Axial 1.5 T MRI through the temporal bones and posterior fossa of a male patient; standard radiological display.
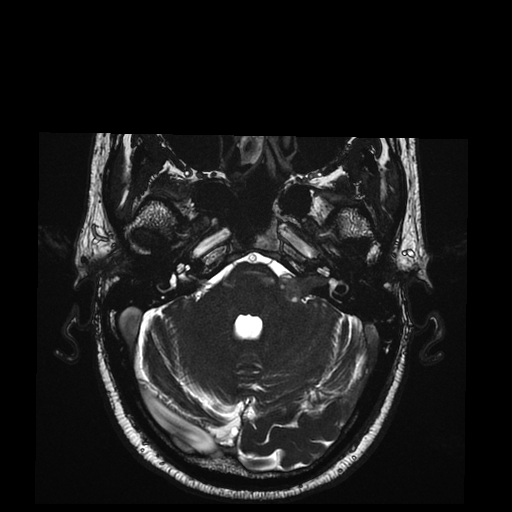
Slice 18 of 32, heavily T2-weighted 3D FIESTA (1.5 mm spacing, numbered from below).
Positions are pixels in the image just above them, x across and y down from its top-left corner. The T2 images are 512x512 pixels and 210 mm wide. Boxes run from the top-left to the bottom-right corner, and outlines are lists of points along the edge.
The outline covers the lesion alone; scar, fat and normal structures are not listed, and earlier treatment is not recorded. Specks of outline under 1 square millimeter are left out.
Left vestibular schwannoma: outline [279, 293], [283, 300], [290, 305], [296, 305], [312, 289], [326, 285], [327, 280], [325, 277], [320, 275], [300, 277], [294, 275], [293, 273], [286, 273], [280, 277], [278, 281]. It measures 20 x 14 mm on this slice (longest diameter and the width at right angles to it). It is darker than the cerebrospinal fluid.
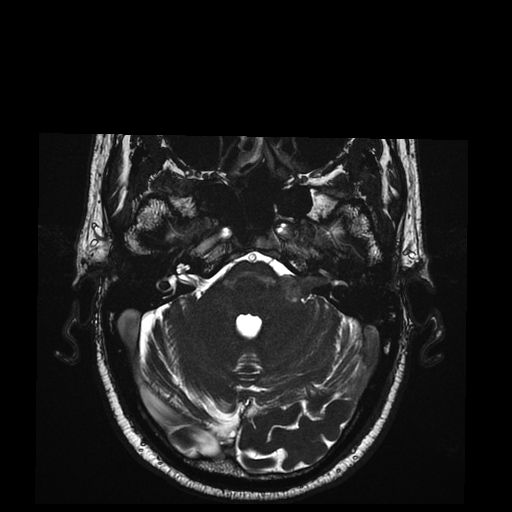
1.5 mm higher: slice 19/32.
Schwannoma, outline [280, 277], [280, 286], [283, 294], [293, 302], [300, 302], [303, 299], [307, 299], [310, 291], [329, 285], [329, 280], [327, 280], [326, 277], [320, 277], [317, 275], [307, 277], [283, 275]. It measures 20 x 12 mm on this slice (longest diameter and the width at right angles to it).
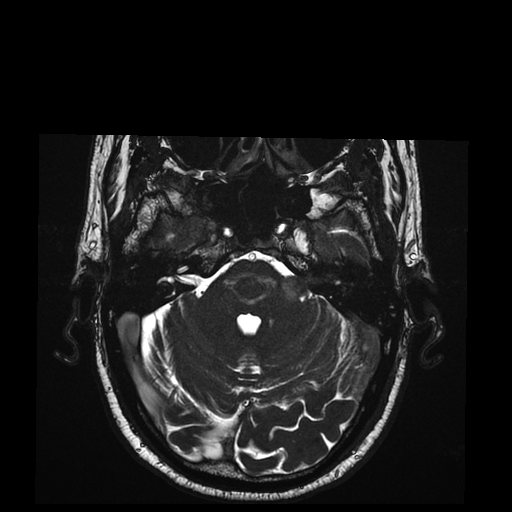
1.5 mm higher: slice 20/32.
Schwannoma, outline [332, 277], [315, 277], [310, 273], [303, 276], [285, 277], [281, 280], [281, 287], [283, 288], [283, 292], [286, 293], [288, 297], [292, 299], [300, 299], [303, 296], [307, 296], [308, 288], [311, 288], [313, 285], [332, 281]. It measures 21 x 10 mm on this slice (longest diameter and the width at right angles to it).
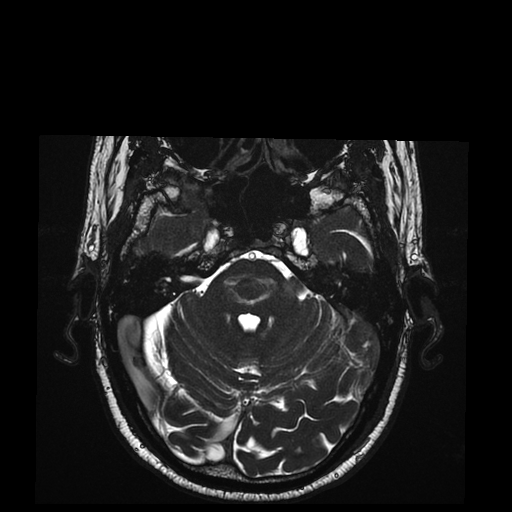
1.5 mm higher: slice 21/32.
Schwannoma, outline [295, 277], [291, 277], [291, 279], [284, 280], [284, 282], [283, 282], [284, 293], [288, 297], [293, 297], [295, 295], [298, 295], [300, 292], [302, 292], [304, 290], [304, 287], [301, 285], [301, 283]. It measures 9.2 x 8.6 mm on this slice (longest diameter and the width at right angles to it). It is darker than the cerebrospinal fluid. This slice clips the upper edge of the tumor.
Left vestibular schwannoma, 21 x 10 mm at its widest on T2, 10 mm craniocaudally; volume 1.2 cm³.